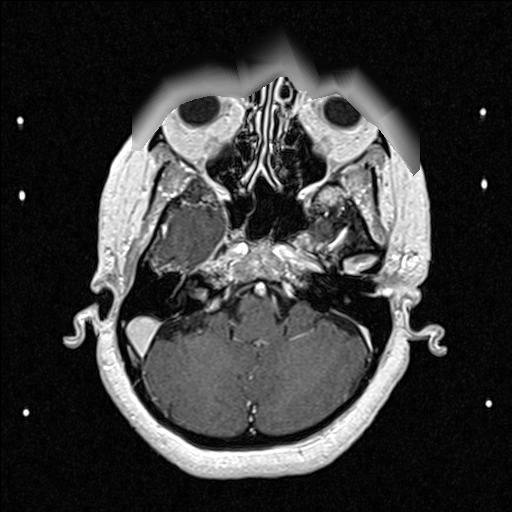
Axial MRI of the head at 1.5 T in a 74-year-old female patient, acquired for Gamma Knife radiosurgery planning. The patient's right is on the left of the image.
Contrast-enhanced T1-weighted, slice 44 of 160 (counted upward, 1 mm apart).
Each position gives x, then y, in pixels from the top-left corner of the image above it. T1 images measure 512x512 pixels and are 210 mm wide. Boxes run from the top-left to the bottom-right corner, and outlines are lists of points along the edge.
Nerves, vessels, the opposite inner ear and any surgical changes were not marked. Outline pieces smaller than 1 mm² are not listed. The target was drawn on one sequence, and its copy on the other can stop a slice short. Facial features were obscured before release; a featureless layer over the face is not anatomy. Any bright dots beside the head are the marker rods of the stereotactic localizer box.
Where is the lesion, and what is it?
Right vestibular schwannoma (acoustic neuroma): 2 parts, box [206, 299, 219, 311]; box [199, 290, 206, 300]. It is bright after contrast.
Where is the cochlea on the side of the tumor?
Cochlea on the right, box [186, 281, 198, 289].
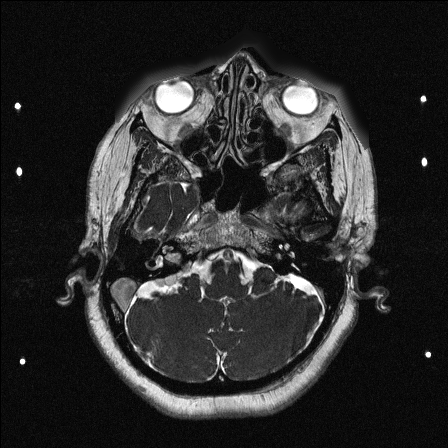
Nearly the same level, CISS, slice 46/80.
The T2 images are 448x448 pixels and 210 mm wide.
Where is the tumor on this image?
Schwannoma, box [180, 262, 191, 273]. On this slice it is 6.3 mm along its longest axis and 3.2 mm across.
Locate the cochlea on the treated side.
Cochlea on the right, box [162, 245, 173, 254].
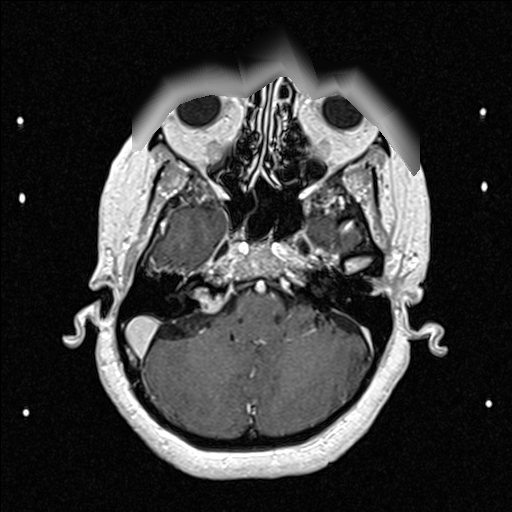
Next slice up, contrast-enhanced T1-weighted (45 of 160).
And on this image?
Schwannoma, box [194, 288, 228, 313]. On this slice it is 14 mm along its longest axis and 10 mm across. The enhancement is patchy, and part of the lesion stays darker.
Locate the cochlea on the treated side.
Cochlea on the right, box [187, 282, 196, 288].
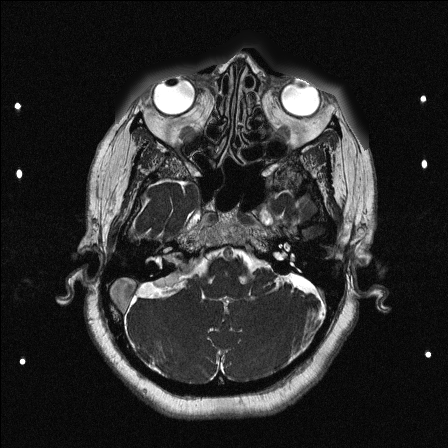
Nearly the same level, CISS, slice 47/80.
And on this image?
Schwannoma, box [171, 253, 197, 273]. On this slice it is 12 mm along its longest axis and 8.8 mm across. Its signal is lower than that of CSF on this sequence.
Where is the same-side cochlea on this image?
Cochlea on the right, box [163, 247, 172, 253].
These levels pass through the lower part of the tumor, which is 11 mm tall in all.
At their closest over all slices, the outlines of the tumor and the cochlea are 1.8 mm apart.